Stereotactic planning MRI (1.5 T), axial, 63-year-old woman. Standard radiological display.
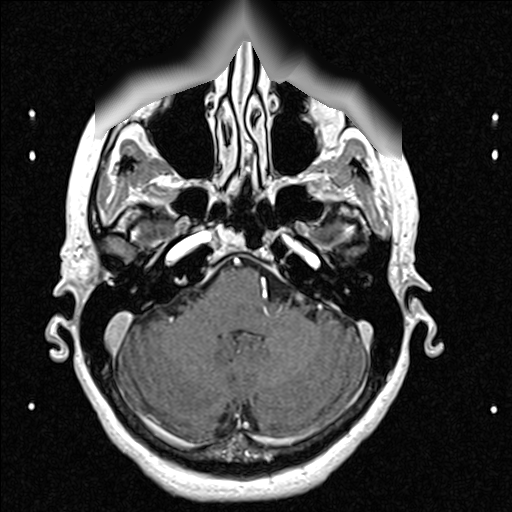
Contrast-enhanced T1-weighted 3D gradient-echo image, slice 39/160 from the bottom; slice spacing 1 mm.
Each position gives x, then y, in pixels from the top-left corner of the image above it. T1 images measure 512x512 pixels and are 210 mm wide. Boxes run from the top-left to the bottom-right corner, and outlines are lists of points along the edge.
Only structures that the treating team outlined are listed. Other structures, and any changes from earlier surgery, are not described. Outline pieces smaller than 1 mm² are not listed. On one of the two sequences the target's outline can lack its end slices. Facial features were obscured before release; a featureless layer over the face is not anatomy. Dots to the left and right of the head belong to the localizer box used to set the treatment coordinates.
Vestibular schwannoma on the left, box x1=296, y1=294, x2=303, y2=301. It measures 3.1 x 2.4 mm on this slice (longest diameter and the width at right angles to it). It is bright after contrast. This slice clips the lower edge of the tumor.
Cochlea on the left, box x1=322, y1=274, x2=331, y2=281.
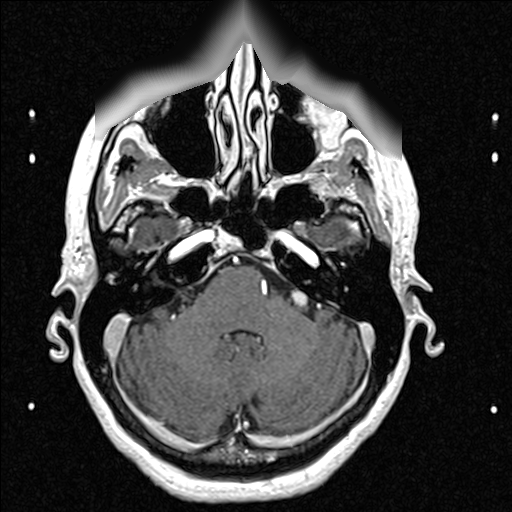
Slice 40 of 160, contrast-enhanced T1-weighted 3D gradient-echo.
Schwannoma, box x1=291, y1=291, x2=307, y2=307. It measures 7.8 x 5.6 mm on this slice (longest diameter and the width at right angles to it). The lesion enhances fairly homogeneously.
Cochlea on the left, box x1=321, y1=273, x2=325, y2=278.
These levels pass through the lower part of a left vestibular schwannoma that spans 10 mm from bottom to top.
The shortest distance from the tumor to the cochlea, over all slices, is 2.9 mm.